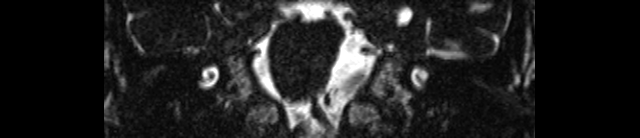
Coronal 1.5 T MRI through the temporal bones and posterior fossa of a man; standard radiological display. The slices were reformatted from a 3D acquisition.
Heavily T2-weighted, slice 16 of 100 (counted from the front, 0.4 mm apart).
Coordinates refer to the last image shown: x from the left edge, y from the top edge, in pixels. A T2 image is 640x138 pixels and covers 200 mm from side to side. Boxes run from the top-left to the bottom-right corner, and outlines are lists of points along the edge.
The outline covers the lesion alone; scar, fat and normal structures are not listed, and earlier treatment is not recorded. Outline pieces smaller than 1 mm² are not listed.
Left acoustic neuroma (vestibular schwannoma): box {"x1": 338, "y1": 76, "x2": 364, "y2": 94}. Longest in-plane diameter 9.6 mm, perpendicular width 4.6 mm.
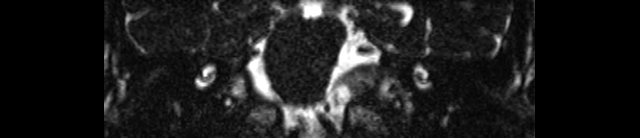
1.2 mm further back: slice 19/100.
Schwannoma, outline (386 67), (356 64), (350 68), (343 77), (336 80), (329 93), (333 94), (335 99), (351 99), (355 92), (369 89), (372 84), (370 74), (372 72), (375 75), (381 75), (386 73). Longest in-plane diameter 20 mm, perpendicular width 9.3 mm.
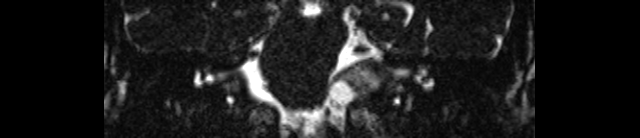
1.2 mm further back: slice 22/100.
Schwannoma, outline (396 67), (385 67), (381 61), (375 59), (374 55), (361 54), (360 61), (348 64), (330 80), (325 93), (331 99), (333 107), (348 106), (360 98), (362 93), (375 91), (380 87), (381 77), (392 75). Longest in-plane diameter 24 mm, perpendicular width 14 mm.
These levels pass through the front part of the tumor, which measures 34 mm from front to back in all.